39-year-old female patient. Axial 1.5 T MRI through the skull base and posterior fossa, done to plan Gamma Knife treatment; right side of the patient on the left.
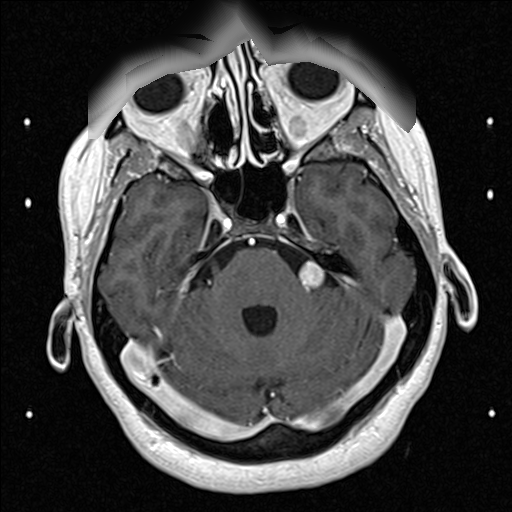
Contrast-enhanced T1-weighted, slice 41 of 120 (counted upward, 1.5 mm apart).
Findings:
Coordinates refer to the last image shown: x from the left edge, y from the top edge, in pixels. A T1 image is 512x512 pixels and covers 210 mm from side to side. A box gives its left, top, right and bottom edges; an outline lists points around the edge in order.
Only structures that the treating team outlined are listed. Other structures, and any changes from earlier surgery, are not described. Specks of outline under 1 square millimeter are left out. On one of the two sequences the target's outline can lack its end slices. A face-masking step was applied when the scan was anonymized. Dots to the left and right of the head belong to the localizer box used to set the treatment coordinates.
Left vestibular schwannoma: box x1=299, y1=261, x2=324, y2=288. Longest in-plane diameter 12 mm, perpendicular width 10 mm. Enhancement is strong and mostly uniform.
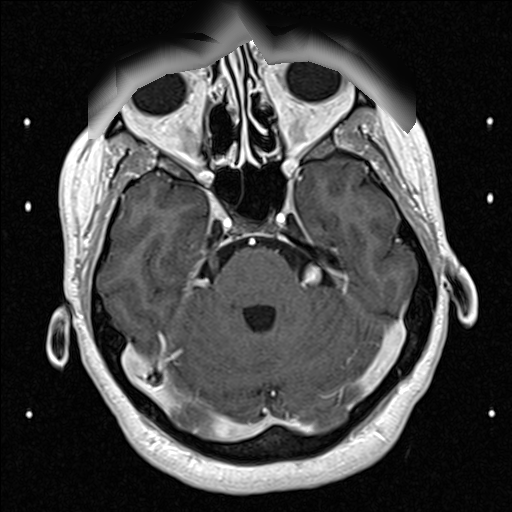
Contrast-enhanced T1-weighted, one slice higher (42/120).
Schwannoma, box x1=305, y1=266, x2=321, y2=284. Longest in-plane diameter 7.8 mm, perpendicular width 7.3 mm. The lesion enhances. This slice clips the upper edge of the tumor.
IMPRESSION:
These levels pass through the upper part of a left vestibular schwannoma that spans 16 mm from bottom to top.